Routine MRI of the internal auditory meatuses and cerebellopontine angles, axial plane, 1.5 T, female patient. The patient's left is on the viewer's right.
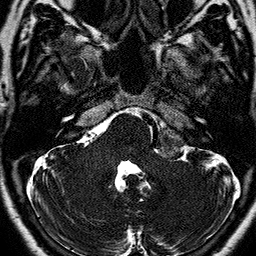
Slice 12 of 40, heavily T2-weighted (0.7 mm spacing, numbered from below).
FINDINGS:
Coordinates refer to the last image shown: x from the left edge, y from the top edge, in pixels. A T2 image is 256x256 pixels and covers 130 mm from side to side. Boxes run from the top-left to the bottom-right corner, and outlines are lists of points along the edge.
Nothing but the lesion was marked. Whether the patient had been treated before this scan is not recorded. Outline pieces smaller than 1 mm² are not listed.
Left acoustic neuroma (vestibular schwannoma): outline (172, 127), (166, 126), (158, 135), (160, 139), (158, 156), (162, 159), (170, 159), (174, 157), (175, 155), (177, 155), (184, 142), (183, 139), (180, 137), (180, 135). It measures 17 x 14 mm on this slice (longest diameter and the width at right angles to it). Compared with the bright fluid it appears gray.
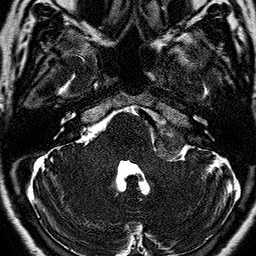
1.4 mm higher: slice 14/40.
Schwannoma, outline (164, 124), (159, 126), (157, 134), (155, 136), (155, 153), (160, 160), (171, 160), (184, 147), (185, 136), (176, 126). It measures 19 x 16 mm on this slice (longest diameter and the width at right angles to it). Compared with the bright fluid it appears gray.
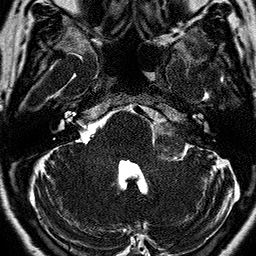
1.4 mm higher: slice 16/40.
Schwannoma, outline (189, 123), (176, 124), (174, 122), (163, 122), (155, 125), (155, 143), (153, 145), (155, 155), (160, 159), (171, 161), (181, 156), (181, 154), (185, 152), (187, 138), (191, 133). It measures 24 x 20 mm on this slice (longest diameter and the width at right angles to it).
IMPRESSION:
These levels pass through the lower part of the tumor, which is 21 mm tall in all.